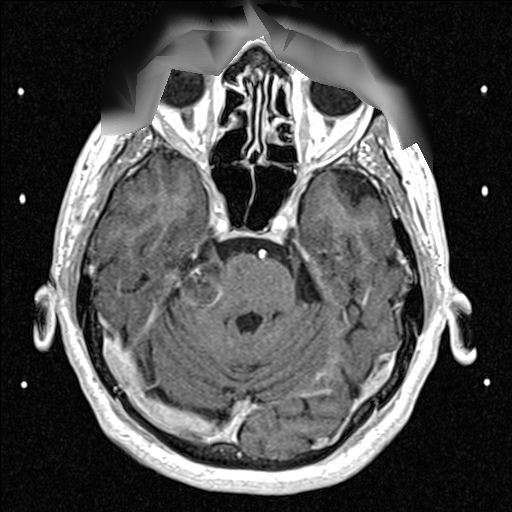
MRI through the posterior fossa, axial plane, 1.5 T. 70-year-old male patient; planning study for stereotactic radiosurgery. Anterior is up and the patient's left is on the viewer's right.
Post-gadolinium T1-weighted, slice 40 of 120 (counted upward, 1.5 mm apart).
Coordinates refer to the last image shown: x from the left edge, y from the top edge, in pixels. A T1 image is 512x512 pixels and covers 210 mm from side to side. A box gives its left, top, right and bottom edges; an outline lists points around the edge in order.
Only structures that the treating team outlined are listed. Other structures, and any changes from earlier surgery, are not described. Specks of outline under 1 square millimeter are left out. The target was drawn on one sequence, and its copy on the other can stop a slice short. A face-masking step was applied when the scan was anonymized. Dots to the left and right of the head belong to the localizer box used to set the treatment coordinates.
Vestibular schwannoma on the right, outline (220,262), (224,270), (225,287), (220,300), (209,307), (187,305), (179,295), (182,281), (193,269), (208,260), (215,260). It measures 22 x 17 mm on this slice (longest diameter and the width at right angles to it). Enhancement is heterogeneous, with some poorly enhancing parts.
This level passes through the upper part of a right vestibular schwannoma that spans 28 mm from bottom to top.